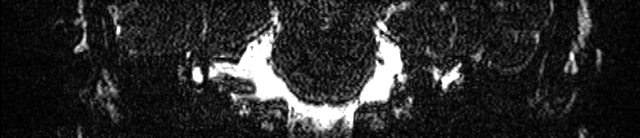
Coronal MRI of the internal auditory canals at 1.5 T in a man, from routine clinical care. The patient's right is on the left of the image. The slices were reformatted from a 3D acquisition.
Heavily T2-weighted, slice 40 of 72 (counted from the front, 0.4 mm apart).
FINDINGS:
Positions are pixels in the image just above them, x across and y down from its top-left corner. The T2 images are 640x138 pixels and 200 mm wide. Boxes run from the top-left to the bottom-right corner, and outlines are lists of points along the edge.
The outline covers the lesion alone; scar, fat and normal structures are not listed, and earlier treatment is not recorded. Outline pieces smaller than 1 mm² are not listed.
On the patient's left side there is a vestibular schwannoma: outline [402, 59], [404, 63], [403, 73], [405, 73], [407, 75], [408, 83], [416, 84], [418, 86], [432, 85], [432, 68], [434, 66], [433, 64], [421, 62], [421, 61], [411, 61], [409, 59]. It measures 12 x 9.5 mm on this slice (longest diameter and the width at right angles to it). It is darker than the cerebrospinal fluid.
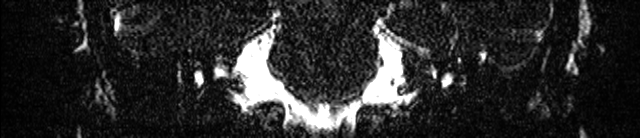
Slice 43 of 72, 1.2 mm further back.
Schwannoma, outline [402, 59], [404, 64], [404, 74], [407, 77], [407, 84], [415, 86], [425, 86], [435, 82], [435, 79], [432, 78], [430, 68], [433, 66], [433, 64], [429, 63], [429, 61]. It measures 12 x 9.8 mm on this slice (longest diameter and the width at right angles to it).
IMPRESSION:
These levels pass through the middle part of the tumor, which measures 10 mm from front to back in all.